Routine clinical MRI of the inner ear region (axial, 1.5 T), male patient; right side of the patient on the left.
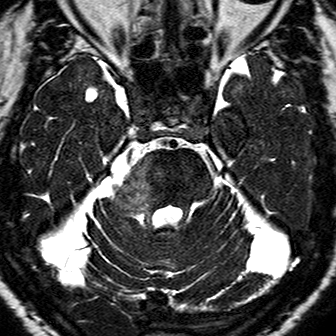
T2-weighted 3D DRIVE, slice 36 of 40 (counted upward, 0.7 mm apart).
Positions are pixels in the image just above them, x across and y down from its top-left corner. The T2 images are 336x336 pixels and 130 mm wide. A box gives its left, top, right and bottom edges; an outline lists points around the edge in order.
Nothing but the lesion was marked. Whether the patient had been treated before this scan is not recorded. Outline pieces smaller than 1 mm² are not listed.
On the patient's right side there is a vestibular schwannoma: outline (x=126, y=178), (x=126, y=181), (x=122, y=186), (x=119, y=186), (x=118, y=184), (x=114, y=183), (x=112, y=184), (x=111, y=188), (x=113, y=194), (x=116, y=197), (x=118, y=197), (x=123, y=202), (x=128, y=203), (x=139, y=194), (x=139, y=190), (x=135, y=189), (x=131, y=185), (x=129, y=179). Longest in-plane diameter 11 mm, perpendicular width 9.6 mm. It is darker than the cerebrospinal fluid.
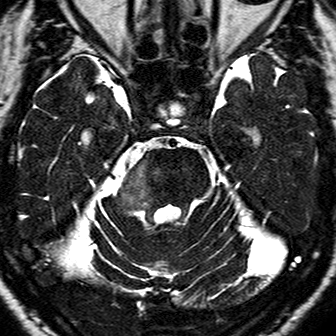
1.4 mm higher: slice 38/40.
Tumor: box x1=121, y1=181, x2=135, y2=193. Longest in-plane diameter 6.2 mm, perpendicular width 4.6 mm.
These levels pass through the upper part of a right vestibular schwannoma that spans 19 mm from bottom to top.